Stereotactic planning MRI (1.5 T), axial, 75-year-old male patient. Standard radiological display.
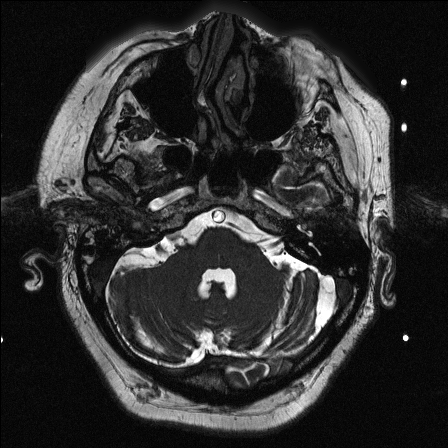
Slice 23 of 80, CISS (1.5 mm spacing, numbered from below).
FINDINGS:
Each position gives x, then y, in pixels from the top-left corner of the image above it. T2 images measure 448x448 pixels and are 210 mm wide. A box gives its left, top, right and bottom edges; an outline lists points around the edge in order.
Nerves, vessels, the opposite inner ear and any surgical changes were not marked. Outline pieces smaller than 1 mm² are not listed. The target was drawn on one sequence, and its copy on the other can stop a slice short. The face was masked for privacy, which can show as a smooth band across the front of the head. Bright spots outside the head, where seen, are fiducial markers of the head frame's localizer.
Right vestibular schwannoma (acoustic neuroma): box {"left": 167, "top": 231, "right": 180, "bottom": 241}. Longest in-plane diameter 6.4 mm, perpendicular width 4.3 mm. The tumor's outline begins on this slice and continues upward.
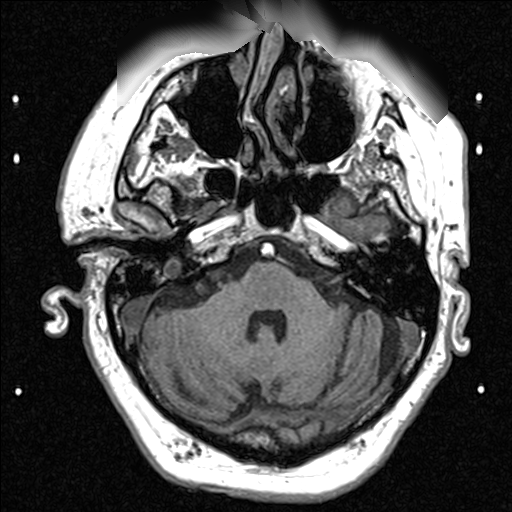
T1-weighted image at about the same level (slice 31 of 120).
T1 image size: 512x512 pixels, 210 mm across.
Tumor: box {"left": 208, "top": 266, "right": 224, "bottom": 279}. Longest in-plane diameter 6.7 mm, perpendicular width 5 mm.
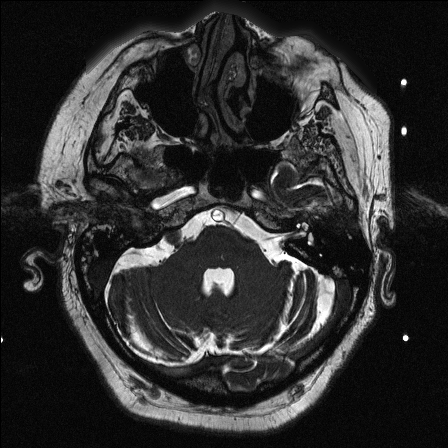
Next slice up, CISS (24 of 80).
Tumor: box {"left": 165, "top": 228, "right": 182, "bottom": 248}. Longest in-plane diameter 9.7 mm, perpendicular width 8.9 mm. Its signal is lower than that of CSF on this sequence.
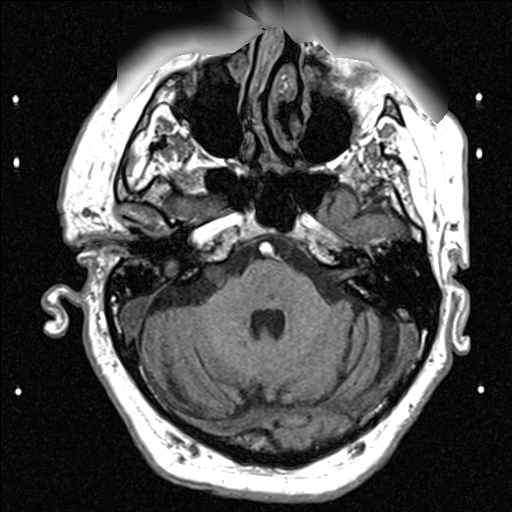
T1-weighted image at about the same level (slice 32 of 120).
Tumor: box {"left": 205, "top": 262, "right": 226, "bottom": 285}. Longest in-plane diameter 10 mm, perpendicular width 8.9 mm.
Impression:
These levels pass through the lower part of a right vestibular schwannoma (acoustic neuroma) that spans 14 mm from bottom to top.